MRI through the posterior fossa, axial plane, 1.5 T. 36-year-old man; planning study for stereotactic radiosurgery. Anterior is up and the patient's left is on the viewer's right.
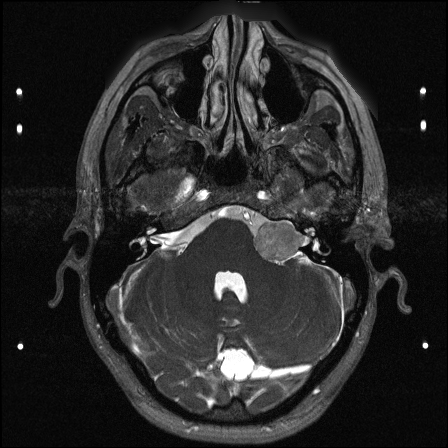
Heavily T2-weighted 3D CISS image, slice 10/80 from the bottom; slice spacing 1.5 mm.
FINDINGS:
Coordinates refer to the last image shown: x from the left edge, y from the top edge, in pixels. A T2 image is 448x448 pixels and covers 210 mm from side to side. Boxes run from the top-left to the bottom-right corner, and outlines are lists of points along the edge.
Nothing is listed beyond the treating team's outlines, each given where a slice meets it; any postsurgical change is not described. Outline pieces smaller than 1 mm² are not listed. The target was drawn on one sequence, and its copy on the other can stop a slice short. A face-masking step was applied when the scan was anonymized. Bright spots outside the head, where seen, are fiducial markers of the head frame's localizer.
There is a left-sided vestibular schwannoma, outline [304, 238], [304, 242], [295, 254], [280, 261], [263, 257], [256, 250], [253, 244], [254, 237], [262, 225], [267, 222], [288, 223]. Longest in-plane diameter 24 mm, perpendicular width 19 mm. Compared with the bright fluid it appears gray.
Cochlea on the left, box left=304, top=227, right=315, bottom=236.
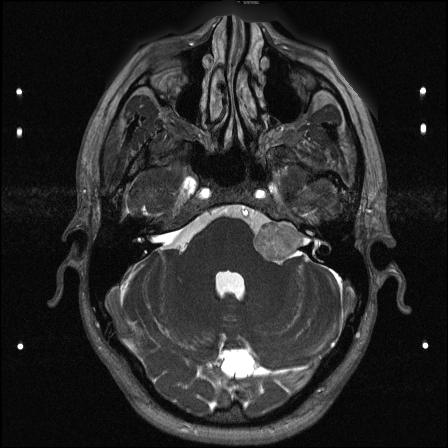
Slice 11 of 80, heavily T2-weighted 3D CISS.
Schwannoma, outline [304, 240], [303, 244], [297, 249], [294, 253], [280, 261], [270, 260], [264, 257], [256, 250], [253, 243], [254, 237], [264, 225], [271, 222], [292, 227], [302, 235]. Longest in-plane diameter 24 mm, perpendicular width 18 mm.
Cochlea on the left, box left=306, top=231, right=313, bottom=236.
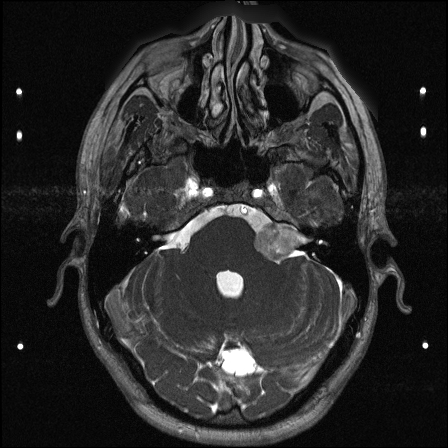
Slice 12 of 80, heavily T2-weighted 3D CISS.
Schwannoma, outline [301, 242], [293, 252], [279, 259], [268, 258], [254, 247], [256, 236], [272, 223], [277, 224], [280, 228], [292, 231], [299, 236]. Longest in-plane diameter 22 mm, perpendicular width 17 mm.
Summary:
These levels pass through the middle part of the tumor, which is 16 mm tall in all.
The shortest distance from the tumor to the cochlea, over all slices, is 1.9 mm.